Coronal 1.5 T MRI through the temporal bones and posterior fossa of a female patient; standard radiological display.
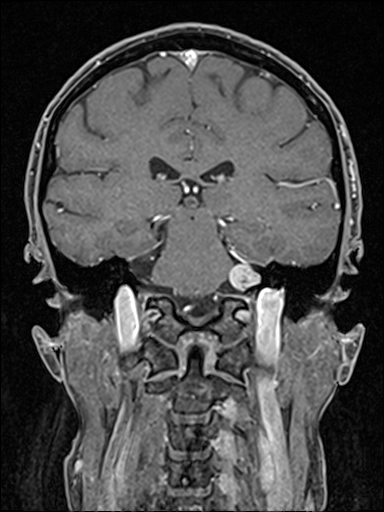
Post-gadolinium T1-weighted, slice 22 of 36 (counted from the front, 0.9 mm apart).
Findings:
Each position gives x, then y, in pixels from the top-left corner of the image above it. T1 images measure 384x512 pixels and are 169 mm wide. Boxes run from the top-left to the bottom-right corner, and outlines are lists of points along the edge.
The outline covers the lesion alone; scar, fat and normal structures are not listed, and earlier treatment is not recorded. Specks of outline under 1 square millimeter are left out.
Acoustic neuroma (vestibular schwannoma) on the left, box (x1=228 y1=263 x2=262 y2=291). Longest in-plane diameter 15 mm, perpendicular width 12 mm. It enhances and is brighter than brain.
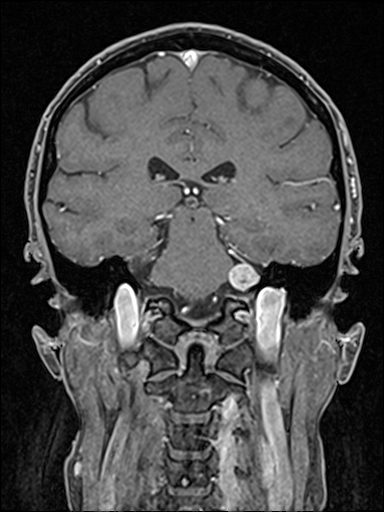
Slice 23 of 36.
The tumor on this image: box (x1=228 y1=263 x2=261 y2=291). Longest in-plane diameter 15 mm, perpendicular width 13 mm. The lesion enhances.
Summary:
These levels pass through the middle part of a left acoustic neuroma (vestibular schwannoma) that spans 16 mm from front to back.